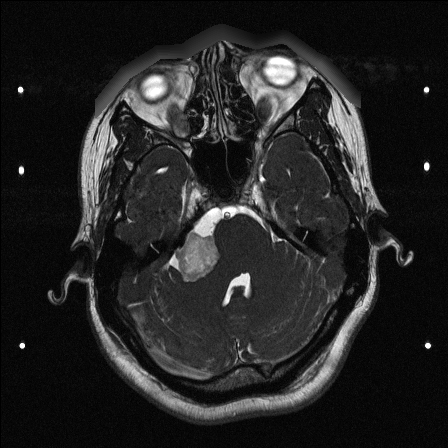
34-year-old woman. Axial 1.5 T MRI through the skull base and posterior fossa, done to plan Gamma Knife treatment; right side of the patient on the left.
Heavily T2-weighted 3D CISS image, slice 28/80 from the bottom; slice spacing 1.5 mm.
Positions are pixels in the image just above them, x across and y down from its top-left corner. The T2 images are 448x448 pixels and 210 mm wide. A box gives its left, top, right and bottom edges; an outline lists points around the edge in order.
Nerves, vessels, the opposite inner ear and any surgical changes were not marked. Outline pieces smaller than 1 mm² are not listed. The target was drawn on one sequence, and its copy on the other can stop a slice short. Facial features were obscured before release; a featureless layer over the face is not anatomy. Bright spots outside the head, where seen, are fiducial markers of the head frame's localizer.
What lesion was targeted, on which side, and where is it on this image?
There is a right-sided acoustic neuroma (vestibular schwannoma), outline (190 282), (196 281), (210 273), (219 259), (220 255), (212 236), (202 238), (199 235), (191 232), (184 246), (177 253), (182 275). It measures 24 x 19 mm on this slice (longest diameter and the width at right angles to it). It is darker than the cerebrospinal fluid.
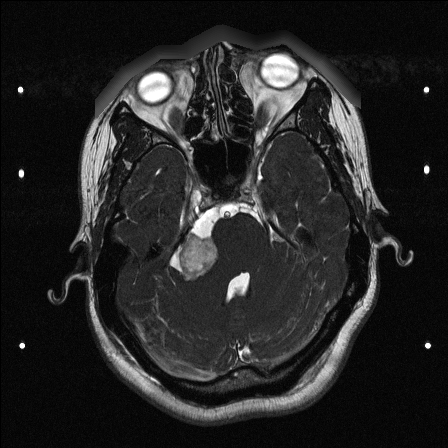
Slice 29 of 80, heavily T2-weighted 3D CISS.
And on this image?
The tumor on this image: outline (185 277), (195 281), (212 267), (217 258), (218 253), (212 238), (204 240), (190 235), (182 247), (179 257), (180 266). It measures 22 x 17 mm on this slice (longest diameter and the width at right angles to it).
These levels pass through the upper part of the tumor, which is 28 mm tall in all.